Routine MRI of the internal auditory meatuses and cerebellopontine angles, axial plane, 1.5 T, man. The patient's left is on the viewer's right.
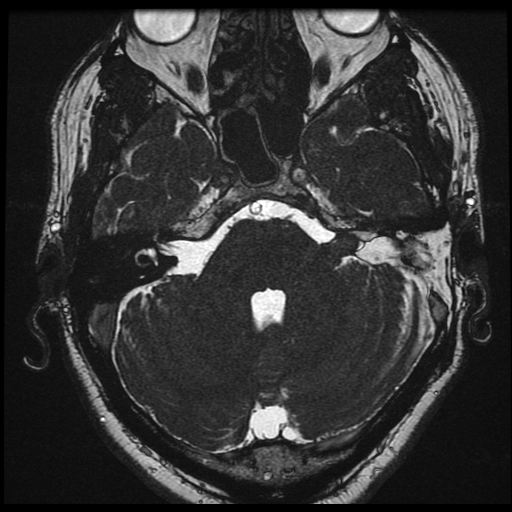
FIESTA, slice 37 of 64 (counted upward, 0.5 mm apart).
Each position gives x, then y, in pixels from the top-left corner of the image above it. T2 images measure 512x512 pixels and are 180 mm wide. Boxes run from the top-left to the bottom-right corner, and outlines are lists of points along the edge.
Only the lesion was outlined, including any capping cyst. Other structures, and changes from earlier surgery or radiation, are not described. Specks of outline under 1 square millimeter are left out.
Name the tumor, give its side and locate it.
On the patient's left side there is a vestibular schwannoma: box (x1=318 y1=234 x2=359 y2=266). Longest in-plane diameter 15 mm, perpendicular width 10 mm. Its signal is lower than that of CSF on this sequence.
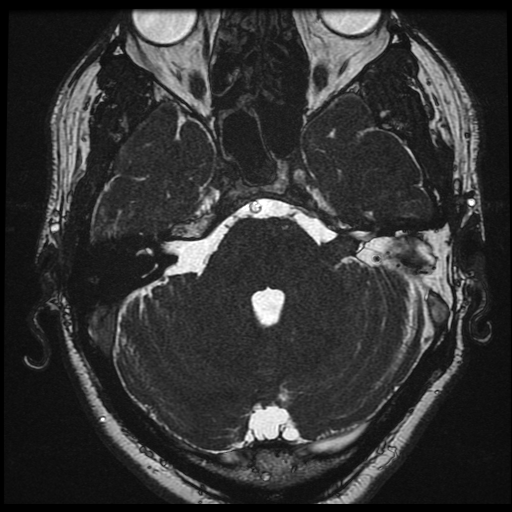
Slice 39 of 64.
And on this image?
Tumor: box (x1=319 y1=235 x2=361 y2=267). Longest in-plane diameter 16 mm, perpendicular width 10 mm. Its signal is lower than that of CSF on this sequence.
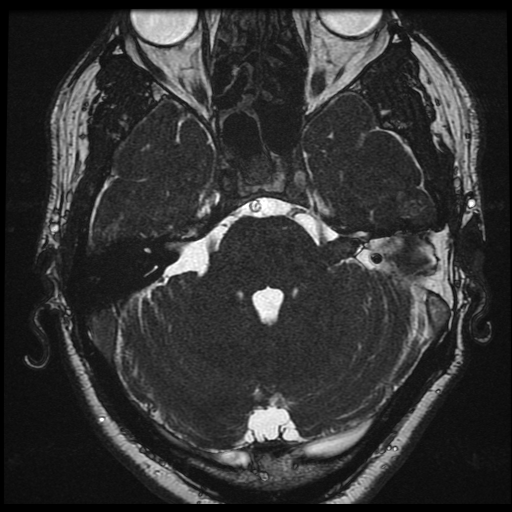
Slice 41 of 64.
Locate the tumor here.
Tumor: box (x1=319 y1=237 x2=361 y2=265). Longest in-plane diameter 15 mm, perpendicular width 8.8 mm.
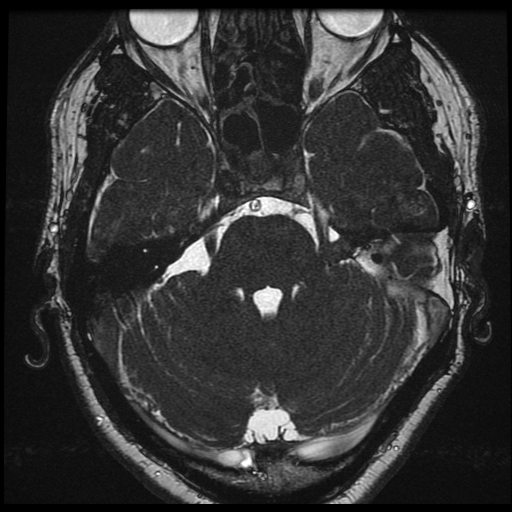
Slice 43 of 64.
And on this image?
Tumor: box (x1=322 y1=239 x2=353 y2=266). Longest in-plane diameter 11 mm, perpendicular width 10 mm.
These levels pass through the middle part of a left vestibular schwannoma that spans 13 mm from bottom to top.